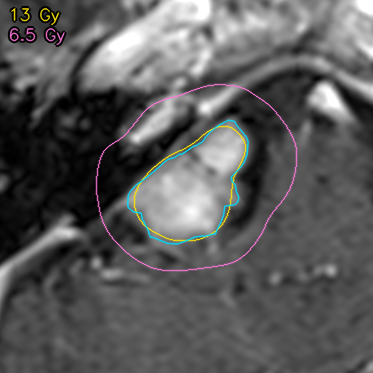
Radiosurgery plan review: outlines and dose lines on magnified axial MRI, field 51 mm wide, radiological orientation. 75-year-old woman.
T1-weighted with contrast, lower part of the target.
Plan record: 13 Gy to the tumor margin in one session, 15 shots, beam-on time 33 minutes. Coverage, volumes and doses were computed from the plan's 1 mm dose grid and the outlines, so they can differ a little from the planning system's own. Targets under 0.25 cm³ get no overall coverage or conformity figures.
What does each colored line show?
The cyan line is the outline of the target, a right vestibular schwannoma. The yellow line is the prescription isodose, 13 Gy, and the pink line is half of it, 6.5 Gy. On this slice about 93% of the target is inside the prescription isodose.
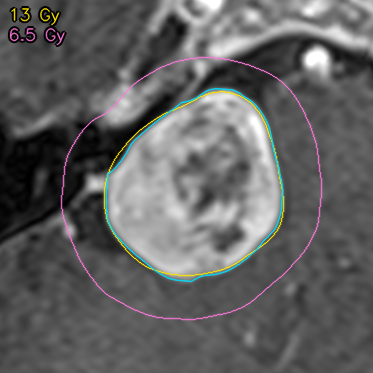
T1-weighted with contrast, largest cross-section of the target.
On this slice about 98% of the target is inside the prescription isodose.
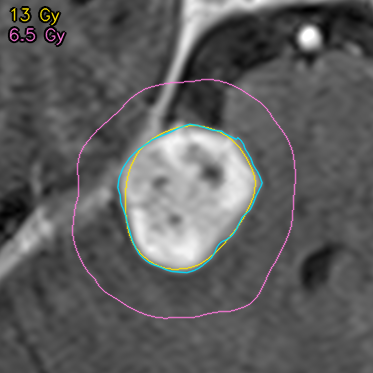
T1-weighted with contrast, upper part of the target.
On this slice about 95% of the target is inside the prescription isodose.
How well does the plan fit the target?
Target 6.6 cm³; prescription isodose volume 6.6 cm³; coverage ~96%; selectivity ~0.97; Paddick conformity index ~0.94; gradient index ~2.6; maximum dose ~32 Gy (prescription at the 41% isodose).